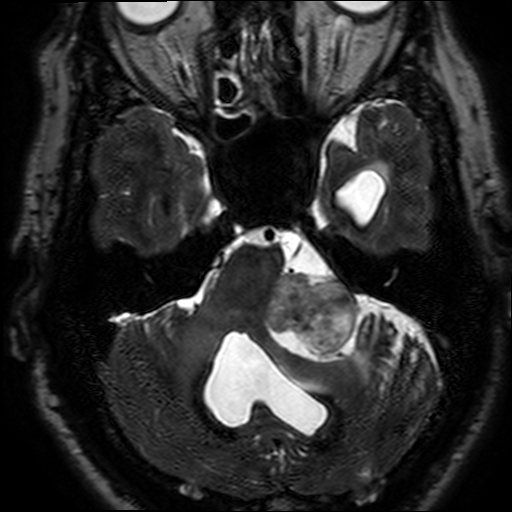
Axial MRI of the internal auditory canals at 3 T in a man, from routine clinical care. The patient's right is on the left of the image. The slices are somewhat oblique; heights and depths follow the stack.
Thin-slice T2-weighted, slice 34 of 60 (counted upward, 0.8 mm apart).
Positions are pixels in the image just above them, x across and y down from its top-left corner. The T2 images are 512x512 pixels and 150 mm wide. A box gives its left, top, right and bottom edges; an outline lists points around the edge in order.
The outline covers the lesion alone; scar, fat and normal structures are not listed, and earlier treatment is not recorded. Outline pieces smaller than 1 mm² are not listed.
There is a left-sided vestibular schwannoma, outline [281, 274], [265, 311], [269, 337], [297, 359], [340, 352], [351, 338], [356, 322], [356, 302], [350, 292], [332, 278], [304, 273]. Longest in-plane diameter 29 mm, perpendicular width 27 mm.
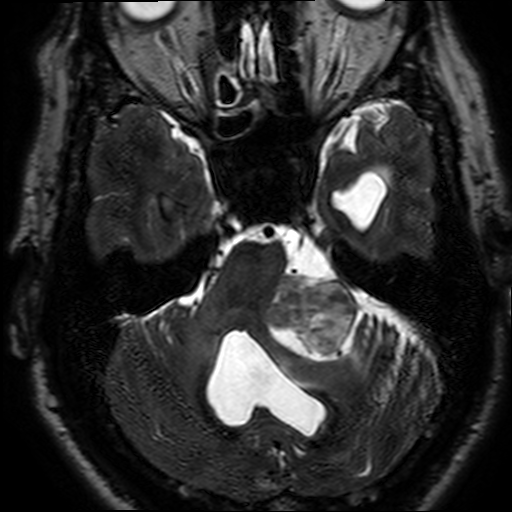
1.5 mm higher: slice 36/60.
Tumor: outline [282, 275], [266, 311], [266, 325], [274, 341], [302, 360], [323, 363], [339, 360], [340, 347], [355, 318], [351, 293], [336, 279]. Longest in-plane diameter 30 mm, perpendicular width 26 mm.
These levels pass through the middle part of a left vestibular schwannoma that spans 33 mm from bottom to top.